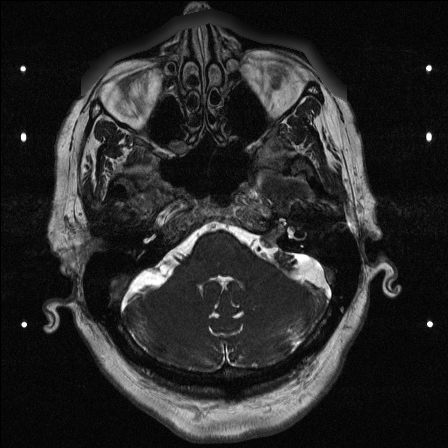
66-year-old female patient. Axial 1.5 T MRI through the skull base and posterior fossa, done to plan Gamma Knife treatment; right side of the patient on the left.
Heavily T2-weighted 3D CISS, slice 22 of 80 (counted upward, 1.5 mm apart).
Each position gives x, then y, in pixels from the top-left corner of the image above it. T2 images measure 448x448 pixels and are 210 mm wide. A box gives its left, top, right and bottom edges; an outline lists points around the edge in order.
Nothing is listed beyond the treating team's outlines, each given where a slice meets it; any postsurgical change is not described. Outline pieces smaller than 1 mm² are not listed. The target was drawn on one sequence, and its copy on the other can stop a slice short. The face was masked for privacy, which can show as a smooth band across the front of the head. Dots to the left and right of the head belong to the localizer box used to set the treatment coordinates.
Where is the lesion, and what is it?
Acoustic neuroma (vestibular schwannoma) on the left, box left=261, top=229, right=284, bottom=249. It measures 12 x 7.2 mm on this slice (longest diameter and the width at right angles to it). It is darker than the cerebrospinal fluid.
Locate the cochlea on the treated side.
Left cochlea: box left=279, top=218, right=287, bottom=226.
This level passes through the lower part of a left acoustic neuroma (vestibular schwannoma) that spans 9 mm from bottom to top.
The shortest distance from the tumor to the cochlea, over all slices, is 1.5 mm.